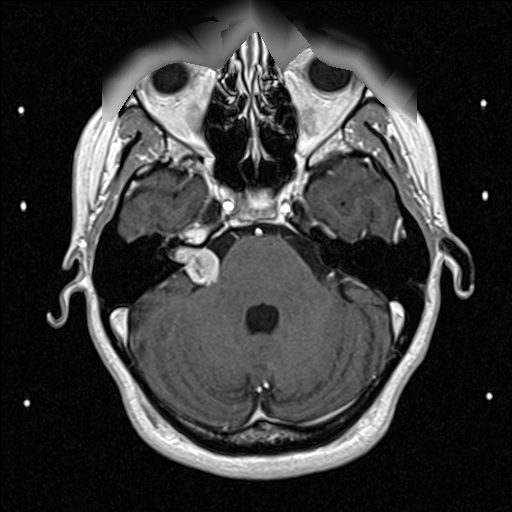
Stereotactic planning MRI (1.5 T), axial, 39-year-old woman. Standard radiological display.
Post-gadolinium T1-weighted image, slice 48/120 from the bottom; slice spacing 1.5 mm.
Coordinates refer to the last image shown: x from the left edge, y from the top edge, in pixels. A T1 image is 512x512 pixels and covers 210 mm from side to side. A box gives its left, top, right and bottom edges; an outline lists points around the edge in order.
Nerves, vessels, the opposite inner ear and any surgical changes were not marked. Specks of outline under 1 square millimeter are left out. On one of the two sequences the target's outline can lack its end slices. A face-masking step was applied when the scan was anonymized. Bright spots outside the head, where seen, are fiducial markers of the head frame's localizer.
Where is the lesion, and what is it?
Acoustic neuroma (vestibular schwannoma) on the right, outline (180, 248), (202, 248), (211, 251), (219, 260), (218, 277), (212, 282), (204, 284), (193, 282), (186, 270), (187, 264), (176, 260), (176, 252). On this slice it is 20 mm along its longest axis and 15 mm across. The lesion enhances.
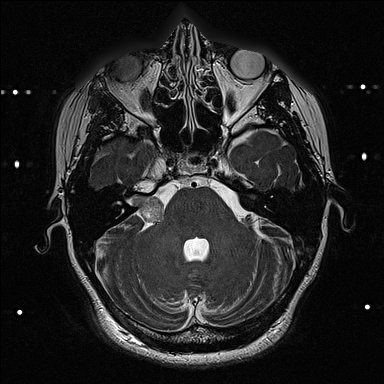
The matching T2-weighted 3D turbo spin-echo slice (21 of 40).
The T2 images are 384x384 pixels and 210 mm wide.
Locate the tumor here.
The tumor on this image: outline (163, 217), (159, 220), (153, 222), (145, 221), (140, 212), (140, 207), (133, 204), (134, 197), (136, 195), (152, 196), (159, 198), (164, 205). On this slice it is 19 mm along its longest axis and 14 mm across. Compared with the bright fluid it appears gray.
This level passes through the upper part of the tumor, which is 15 mm tall in all.